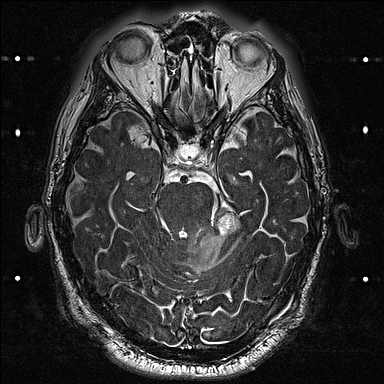
Stereotactic planning MRI (1.5 T), axial, 84-year-old male patient. Standard radiological display.
T2-weighted 3D turbo spin-echo, slice 30 of 40 (counted upward, 1.5 mm apart).
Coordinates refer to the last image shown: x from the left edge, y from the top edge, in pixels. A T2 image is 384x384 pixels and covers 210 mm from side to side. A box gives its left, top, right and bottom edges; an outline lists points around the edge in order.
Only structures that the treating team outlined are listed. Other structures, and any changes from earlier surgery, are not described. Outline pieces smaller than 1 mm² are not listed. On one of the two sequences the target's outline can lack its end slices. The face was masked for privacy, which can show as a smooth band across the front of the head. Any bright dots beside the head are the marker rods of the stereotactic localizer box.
Vestibular schwannoma on the left, outline [237, 226], [233, 228], [231, 232], [227, 232], [223, 231], [215, 221], [217, 213], [222, 208], [224, 210], [232, 214], [238, 222]. On this slice it is 14 mm along its longest axis and 11 mm across.
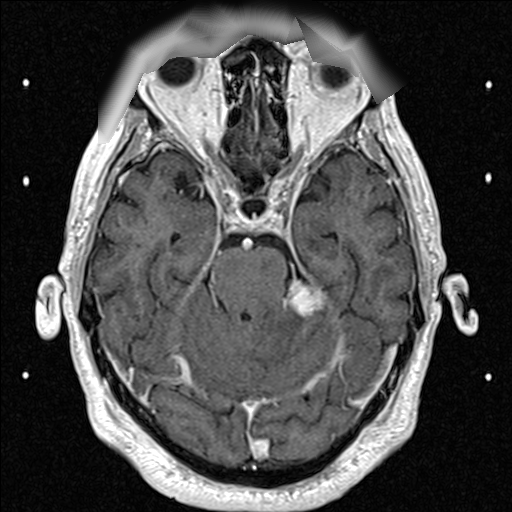
The matching post-gadolinium T1-weighted slice (44 of 120).
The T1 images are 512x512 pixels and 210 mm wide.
The tumor on this image: outline [298, 280], [303, 284], [315, 289], [325, 302], [323, 309], [314, 311], [310, 316], [306, 317], [298, 314], [291, 306], [288, 300], [289, 289]. On this slice it is 16 mm along its longest axis and 12 mm across. It is bright after contrast.
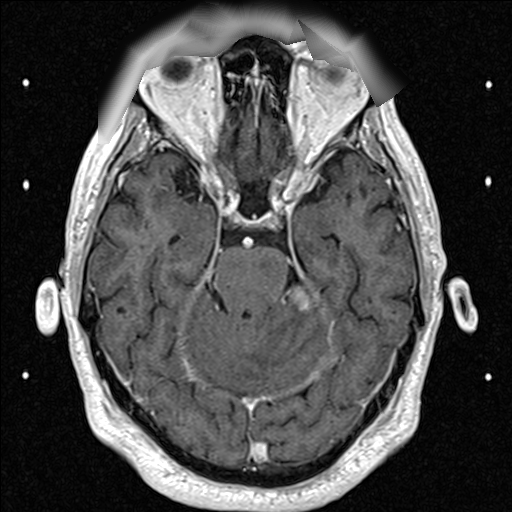
Post-gadolinium T1-weighted, one slice higher (45/120).
The tumor on this image: outline [308, 310], [300, 310], [293, 298], [291, 297], [295, 289], [298, 287], [301, 288], [306, 295], [309, 296], [311, 302], [310, 305], [310, 308]. On this slice it is 10 mm along its longest axis and 6.6 mm across. The lesion enhances. The tumor's outline ends on this slice.
These levels pass through the upper part of the tumor, which is 30 mm tall in all.